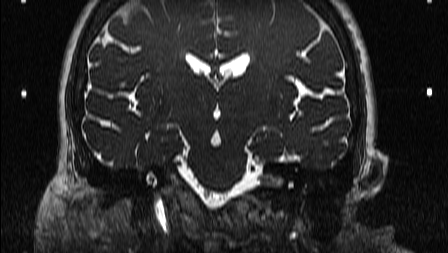
66-year-old female patient. Coronal views rebuilt from the axial 3D planning MRI (1.5 T), patient's right on the left.
Coronal view, heavily T2-weighted 3D CISS.
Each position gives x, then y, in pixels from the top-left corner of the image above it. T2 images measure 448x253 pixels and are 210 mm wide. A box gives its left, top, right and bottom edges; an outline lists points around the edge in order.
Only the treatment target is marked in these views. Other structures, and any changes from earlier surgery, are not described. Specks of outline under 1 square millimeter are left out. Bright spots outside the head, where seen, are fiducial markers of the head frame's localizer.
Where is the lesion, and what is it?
Left acoustic neuroma (vestibular schwannoma): box [260, 172, 283, 187]. It measures 11 mm from side to side and 7 mm from top to bottom in this plane. Compared with the bright fluid it appears gray.
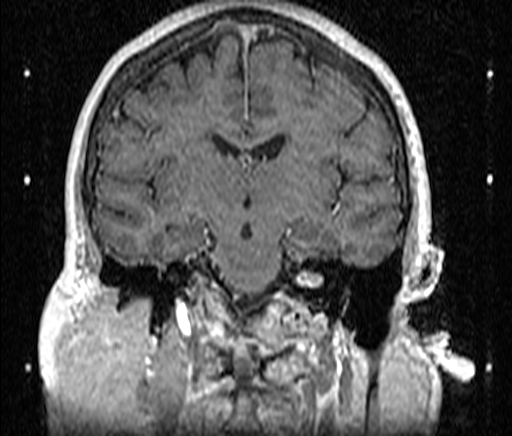
The same plane, T1-weighted with contrast.
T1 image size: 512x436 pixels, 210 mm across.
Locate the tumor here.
Tumor: box [296, 270, 323, 288]. It measures 11 mm from side to side and 7.4 mm from top to bottom in this plane. It is bright after contrast.
From the outlines on all axial T1 slices, the tumor spans 12 mm from side to side, 10 mm from front to back and 9 mm from bottom to top; its volume is 0.43 cm³.